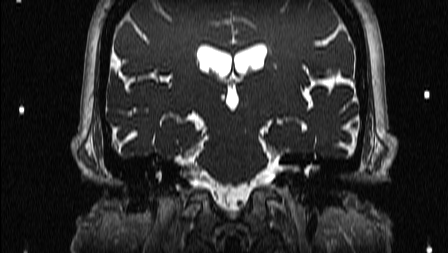
Stereotactic planning MRI (1.5 T), 70-year-old woman, reformatted in the coronal plane from axial slices. Superior is up; the patient's left is on the viewer's right.
Coronal view, high-resolution T2-weighted (CISS).
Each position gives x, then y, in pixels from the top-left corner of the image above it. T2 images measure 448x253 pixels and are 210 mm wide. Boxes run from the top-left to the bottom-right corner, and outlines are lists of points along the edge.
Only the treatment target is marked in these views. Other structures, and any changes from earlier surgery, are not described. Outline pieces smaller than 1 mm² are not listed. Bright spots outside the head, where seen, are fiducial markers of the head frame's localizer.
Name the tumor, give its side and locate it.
Vestibular schwannoma on the right, box left=180, top=163, right=201, bottom=182. It measures 9.8 mm from side to side and 8.9 mm from top to bottom in this plane. It is darker than the cerebrospinal fluid.
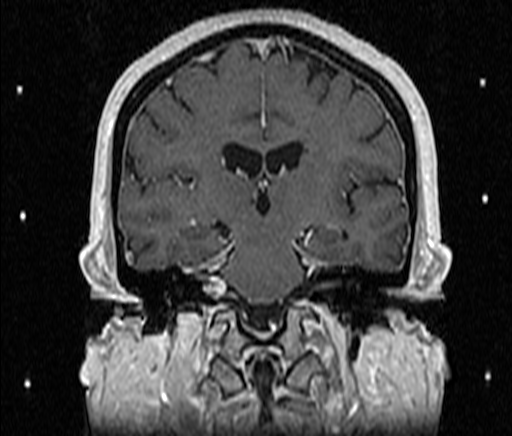
The same plane, contrast-enhanced T1-weighted 3D gradient-echo.
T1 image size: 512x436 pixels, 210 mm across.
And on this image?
The tumor on this image: box left=203, top=277, right=227, bottom=298. It measures 9.8 mm from side to side and 8.6 mm from top to bottom in this plane. It enhances unevenly, with darker areas inside.
Overall extent on T1: 16 mm transverse, 10 mm anteroposterior, 9 mm craniocaudal. Volume 0.47 cm³.